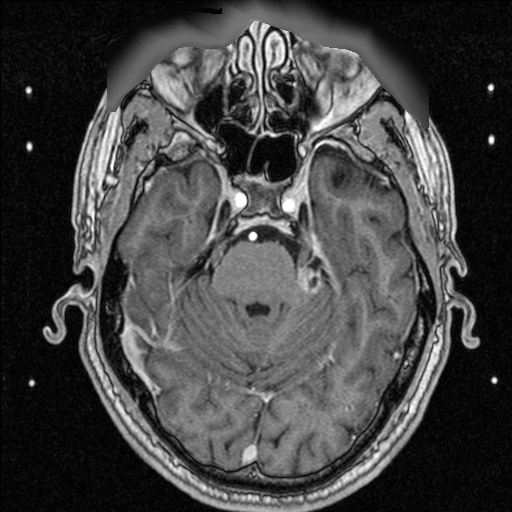
MRI through the posterior fossa, axial plane, 1.5 T. 60-year-old man; planning study for stereotactic radiosurgery. Anterior is up and the patient's left is on the viewer's right.
Contrast-enhanced T1-weighted MPRAGE, slice 38 of 120 (counted upward, 1.5 mm apart).
FINDINGS:
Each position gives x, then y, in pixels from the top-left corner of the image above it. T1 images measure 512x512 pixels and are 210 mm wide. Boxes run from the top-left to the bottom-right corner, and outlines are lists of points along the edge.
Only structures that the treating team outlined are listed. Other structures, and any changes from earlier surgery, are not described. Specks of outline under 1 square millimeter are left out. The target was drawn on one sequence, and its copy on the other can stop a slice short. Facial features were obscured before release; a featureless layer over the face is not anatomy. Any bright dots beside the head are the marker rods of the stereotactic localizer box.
On the patient's left side there is a vestibular schwannoma: outline (x=297, y=282), (x=299, y=275), (x=302, y=271), (x=319, y=272), (x=322, y=281), (x=317, y=293), (x=313, y=294), (x=302, y=290). It measures 11 x 10 mm on this slice (longest diameter and the width at right angles to it). It enhances unevenly, with darker areas inside.
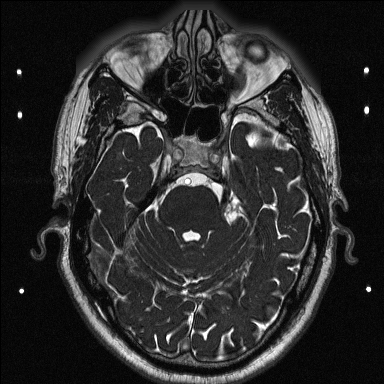
Nearly the same level, heavily T2-weighted 3D CISS, slice 29/80.
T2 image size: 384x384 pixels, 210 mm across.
The tumor on this image: outline (x=237, y=209), (x=239, y=215), (x=236, y=222), (x=233, y=223), (x=226, y=221), (x=224, y=216), (x=225, y=211), (x=229, y=208). It measures 8.8 x 8.6 mm on this slice (longest diameter and the width at right angles to it).
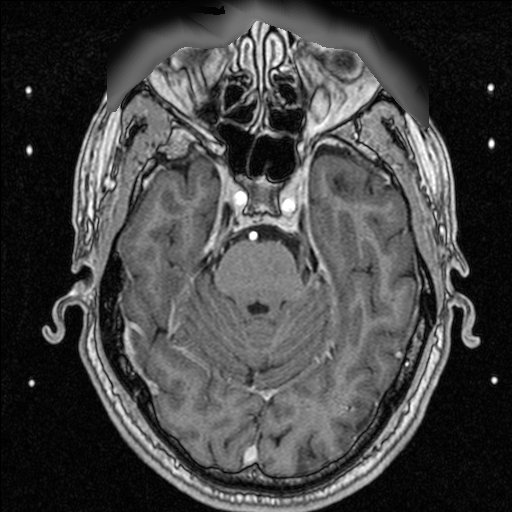
Contrast-enhanced T1-weighted MPRAGE, one slice higher (39/120).
The tumor on this image: outline (x=314, y=274), (x=317, y=274), (x=319, y=276), (x=319, y=285), (x=318, y=288), (x=312, y=289), (x=309, y=288), (x=306, y=284), (x=309, y=278). It measures 6.9 x 5.3 mm on this slice (longest diameter and the width at right angles to it). This slice clips the upper edge of the tumor.
IMPRESSION:
These levels pass through the upper part of a left vestibular schwannoma that spans 21 mm from bottom to top.